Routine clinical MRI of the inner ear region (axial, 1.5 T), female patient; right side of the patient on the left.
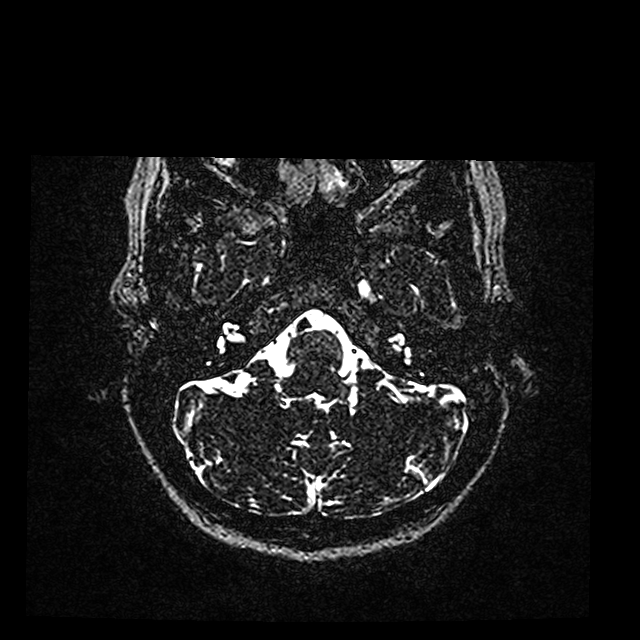
T2-weighted 3D SPACE, slice 35 of 72 (counted upward, 0.6 mm apart).
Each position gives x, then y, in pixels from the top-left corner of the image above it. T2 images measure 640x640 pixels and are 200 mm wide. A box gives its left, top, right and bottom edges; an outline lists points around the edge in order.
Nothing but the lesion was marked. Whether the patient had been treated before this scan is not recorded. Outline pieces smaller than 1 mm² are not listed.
There is a left-sided acoustic neuroma (vestibular schwannoma), box left=381, top=347, right=395, bottom=357. Longest in-plane diameter 4.9 mm, perpendicular width 3.6 mm. The tumor's outline begins on this slice and continues upward.
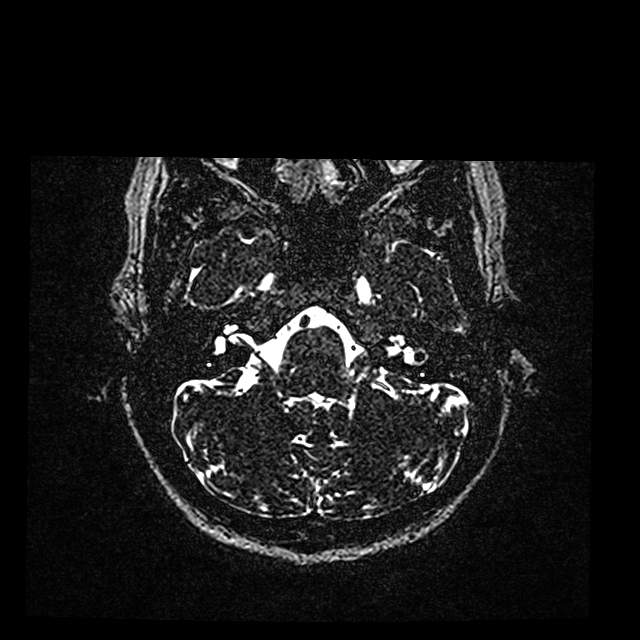
Slice 37 of 72, 1.2 mm higher.
The tumor on this image: box left=351, top=346, right=387, bottom=376. Longest in-plane diameter 12 mm, perpendicular width 7.6 mm. It is darker than the cerebrospinal fluid.
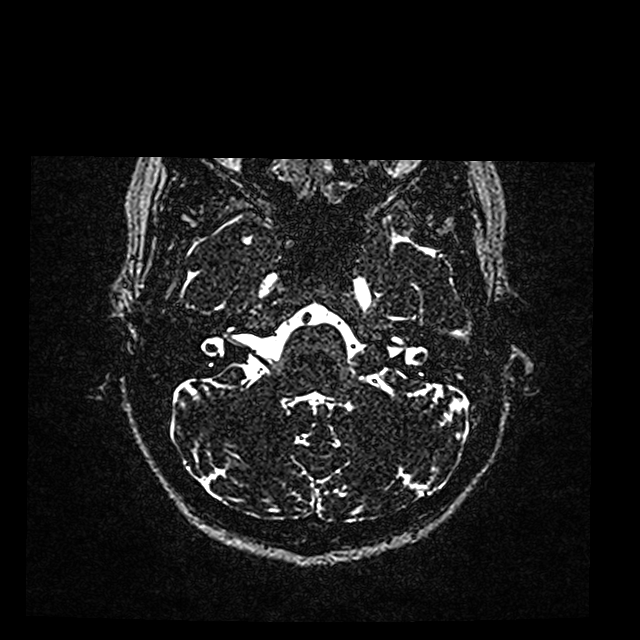
Slice 39 of 72, 1.2 mm higher.
The tumor on this image: box left=351, top=346, right=390, bottom=376. Longest in-plane diameter 13 mm, perpendicular width 9.2 mm.
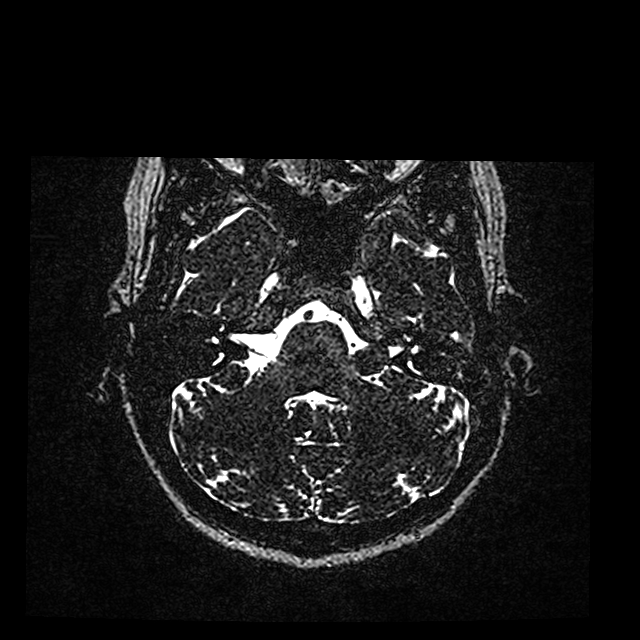
Slice 41 of 72, 1.2 mm higher.
The tumor on this image: box left=352, top=344, right=389, bottom=376. Longest in-plane diameter 12 mm, perpendicular width 9.7 mm. Compared with the bright fluid it appears gray.
These levels pass through the lower part of the tumor, which is 9 mm tall in all.